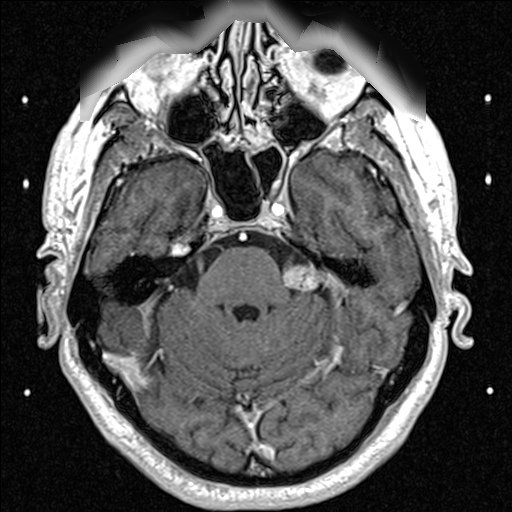
65-year-old male patient. Axial 1.5 T MRI through the skull base and posterior fossa, done to plan Gamma Knife treatment; right side of the patient on the left.
T1-weighted with contrast, slice 41 of 120 (counted upward, 1.5 mm apart).
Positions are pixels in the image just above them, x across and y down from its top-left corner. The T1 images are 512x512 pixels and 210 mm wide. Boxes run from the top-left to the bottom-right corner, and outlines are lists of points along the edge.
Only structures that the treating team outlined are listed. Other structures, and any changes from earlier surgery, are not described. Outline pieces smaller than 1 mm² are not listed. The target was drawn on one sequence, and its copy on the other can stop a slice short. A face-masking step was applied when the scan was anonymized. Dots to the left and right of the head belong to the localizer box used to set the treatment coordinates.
Left vestibular schwannoma: box {"left": 283, "top": 265, "right": 325, "bottom": 292}. It measures 17 x 11 mm on this slice (longest diameter and the width at right angles to it). It enhances and is brighter than brain.
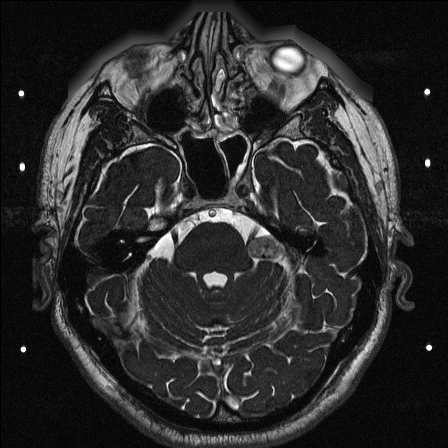
Nearly the same level, high-resolution T2-weighted (CISS), slice 34/80.
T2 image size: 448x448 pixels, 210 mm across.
Schwannoma, box {"left": 247, "top": 238, "right": 284, "bottom": 261}. It measures 17 x 11 mm on this slice (longest diameter and the width at right angles to it). Compared with the bright fluid it appears gray.
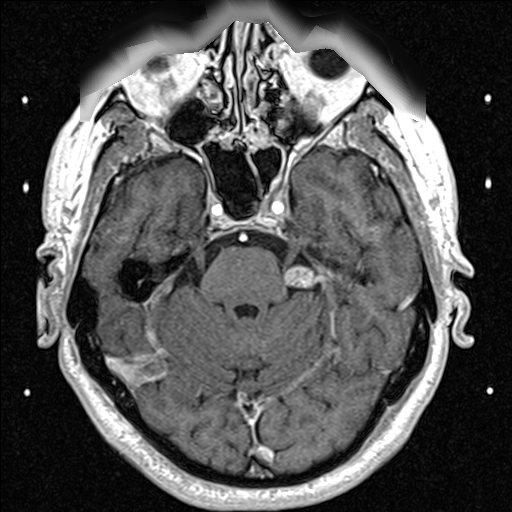
T1-weighted with contrast, one slice higher (42/120).
Schwannoma, box {"left": 283, "top": 266, "right": 317, "bottom": 288}. It measures 14 x 9.4 mm on this slice (longest diameter and the width at right angles to it). Enhancement is strong and mostly uniform.
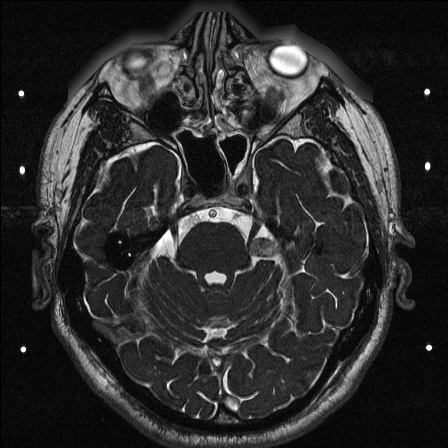
Nearly the same level, high-resolution T2-weighted (CISS), slice 35/80.
Schwannoma, box {"left": 248, "top": 239, "right": 277, "bottom": 258}. It measures 14 x 9.4 mm on this slice (longest diameter and the width at right angles to it). Compared with the bright fluid it appears gray.
These levels pass through the upper part of a left vestibular schwannoma that spans 16 mm from bottom to top.